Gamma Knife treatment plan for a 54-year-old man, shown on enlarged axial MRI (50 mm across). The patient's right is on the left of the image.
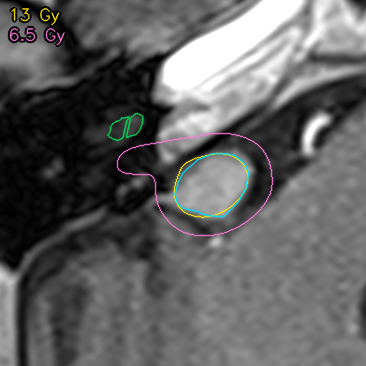
Lower level, contrast-enhanced T1-weighted.
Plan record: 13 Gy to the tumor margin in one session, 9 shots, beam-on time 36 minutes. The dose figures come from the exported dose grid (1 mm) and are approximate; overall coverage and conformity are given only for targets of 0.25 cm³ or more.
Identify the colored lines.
Cyan: the target, a right vestibular schwannoma. Yellow: the 13 Gy prescription isodose line. Pink: the 6.5 Gy line, half the prescription. The green line outlines the right cochlea. The prescription line covers about 97% of the target on this slice. On this slice the 6.5 Gy line does not reach the cochlea.
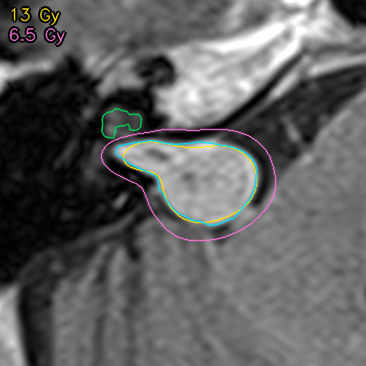
Level of the largest cross-section, contrast-enhanced T1-weighted.
The prescription line covers about 93% of the target on this slice. On this slice the 6.5 Gy line does not reach the cochlea.
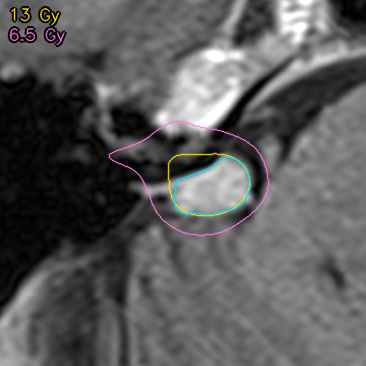
Upper level, contrast-enhanced T1-weighted.
The prescription line covers about 98% of the target on this slice.
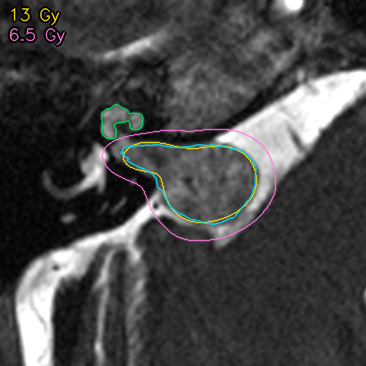
CISS, level of the cochlea.
The prescription line covers about 97% of the target on this slice. On this slice the 6.5 Gy line does not reach the cochlea.
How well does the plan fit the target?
The target volume is 0.84 cm³ and the prescription isodose volume is 0.85 cm³. Coverage is about 93% and selectivity about 0.93, for a Paddick conformity index of about 0.86. The gradient index is about 2.8. The maximum dose is about 25 Gy, so the prescription falls on the 51% isodose.
Whole-cochlea dose: mean ~2.5 Gy, maximum ~6.1 Gy.